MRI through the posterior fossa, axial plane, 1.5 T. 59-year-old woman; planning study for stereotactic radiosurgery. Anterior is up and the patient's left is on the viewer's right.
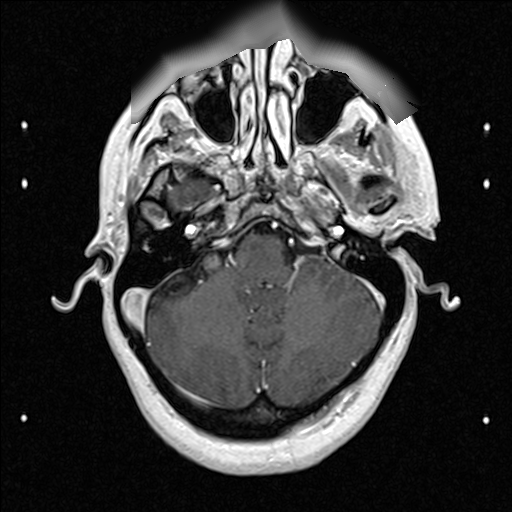
Contrast-enhanced T1-weighted 3D gradient-echo image, slice 38/120 from the bottom; slice spacing 1.5 mm.
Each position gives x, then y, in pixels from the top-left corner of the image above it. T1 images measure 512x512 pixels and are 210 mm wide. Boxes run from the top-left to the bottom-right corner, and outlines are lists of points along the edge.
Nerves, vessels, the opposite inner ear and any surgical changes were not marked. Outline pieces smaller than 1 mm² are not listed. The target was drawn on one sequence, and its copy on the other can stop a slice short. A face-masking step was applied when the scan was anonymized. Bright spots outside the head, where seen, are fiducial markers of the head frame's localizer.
There is a right-sided vestibular schwannoma (acoustic neuroma), box left=205, top=255, right=220, bottom=269. Longest in-plane diameter 6.9 mm, perpendicular width 5.5 mm. The tumor's outline begins on this slice and continues upward.
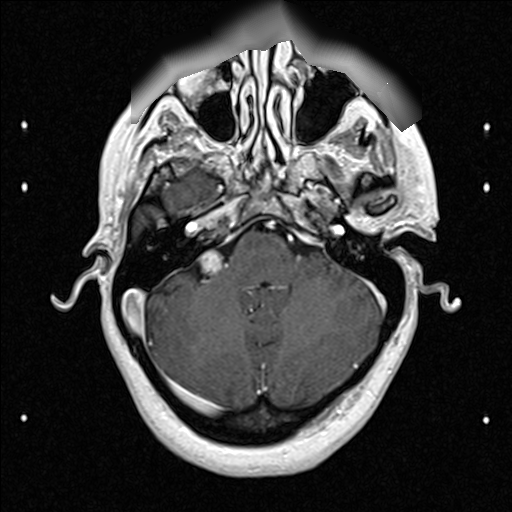
Slice 39 of 120, contrast-enhanced T1-weighted 3D gradient-echo.
The tumor on this image: box left=200, top=250, right=223, bottom=275. Longest in-plane diameter 11 mm, perpendicular width 9.3 mm. It enhances and is brighter than brain.
These levels pass through the lower part of the tumor, which is 16 mm tall in all.